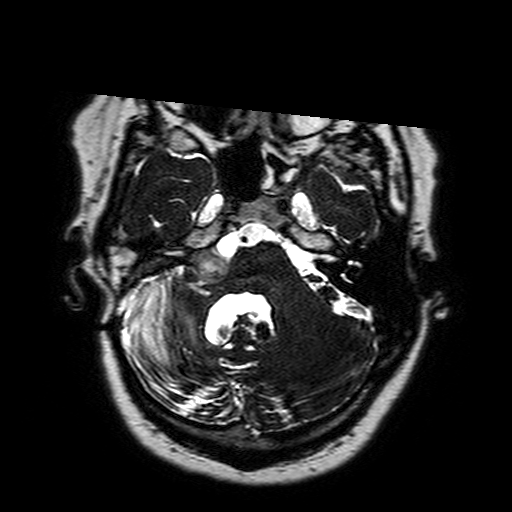
Axial MRI of the internal auditory canals at 1.5 T in a woman, from routine clinical care. The patient's right is on the left of the image.
Slice 41 of 72, heavily T2-weighted (0.6 mm spacing, numbered from below).
Findings:
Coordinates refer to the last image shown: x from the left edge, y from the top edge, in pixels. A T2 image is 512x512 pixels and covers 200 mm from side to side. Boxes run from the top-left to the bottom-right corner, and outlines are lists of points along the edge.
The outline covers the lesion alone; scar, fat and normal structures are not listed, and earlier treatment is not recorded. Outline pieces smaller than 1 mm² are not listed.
There is a right-sided vestibular schwannoma (acoustic neuroma), box {"left": 184, "top": 246, "right": 228, "bottom": 284}. It measures 21 x 16 mm on this slice (longest diameter and the width at right angles to it). Compared with the bright fluid it appears gray.
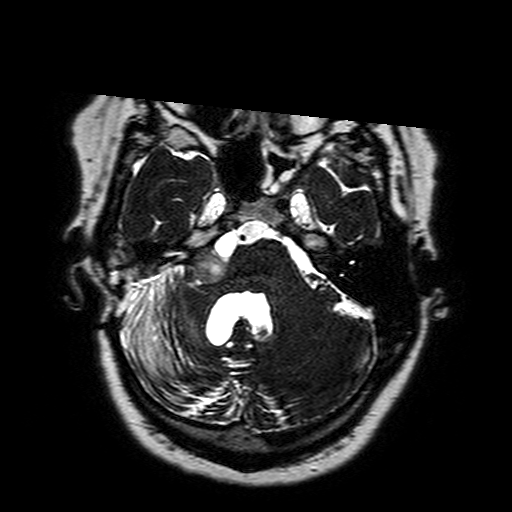
1.2 mm higher: slice 43/72.
The tumor on this image: box {"left": 186, "top": 249, "right": 225, "bottom": 284}. It measures 17 x 16 mm on this slice (longest diameter and the width at right angles to it).
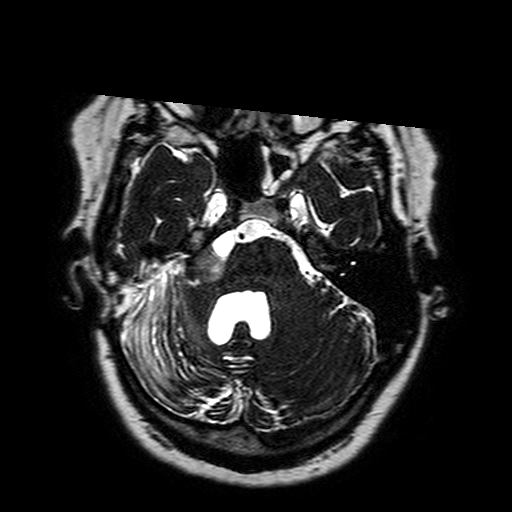
1.2 mm higher: slice 45/72.
The tumor on this image: box {"left": 187, "top": 248, "right": 224, "bottom": 282}. It measures 15 x 14 mm on this slice (longest diameter and the width at right angles to it). Compared with the bright fluid it appears gray.
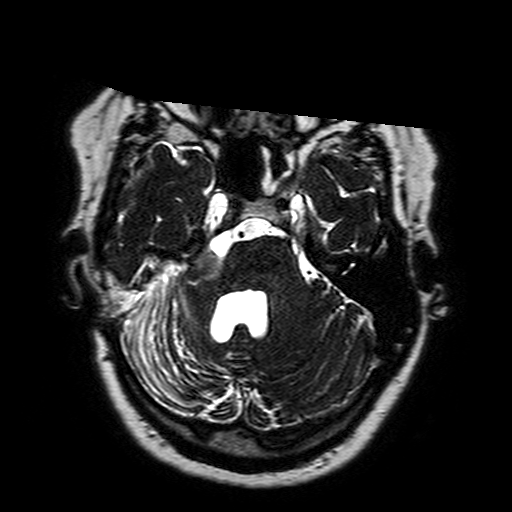
1.2 mm higher: slice 47/72.
The tumor on this image: box {"left": 185, "top": 248, "right": 222, "bottom": 281}. It measures 16 x 14 mm on this slice (longest diameter and the width at right angles to it).
Summary:
These levels pass through the middle part of the tumor, which is 20 mm tall in all.